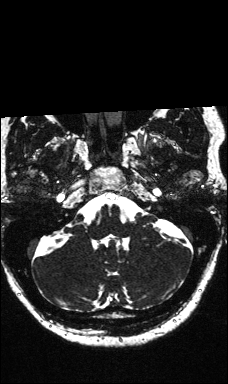
Axial MRI of the internal auditory canals at 1.5 T in a woman, from routine clinical care. The patient's right is on the left of the image.
Slice 20 of 60, heavily T2-weighted 3D CISS (0.6 mm spacing, numbered from below).
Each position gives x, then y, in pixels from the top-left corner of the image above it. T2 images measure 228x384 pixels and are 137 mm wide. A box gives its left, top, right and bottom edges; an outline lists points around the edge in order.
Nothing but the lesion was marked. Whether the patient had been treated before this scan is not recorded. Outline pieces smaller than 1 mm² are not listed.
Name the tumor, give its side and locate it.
There is a right-sided acoustic neuroma (vestibular schwannoma), box [77, 215, 83, 222]. On this slice it is 5.4 mm along its longest axis and 4.6 mm across.
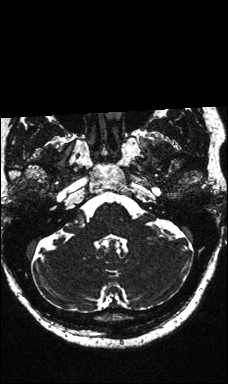
Slice 22 of 60.
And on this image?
Tumor: box [71, 210, 87, 230]. On this slice it is 13 mm along its longest axis and 10 mm across. Its signal is lower than that of CSF on this sequence.
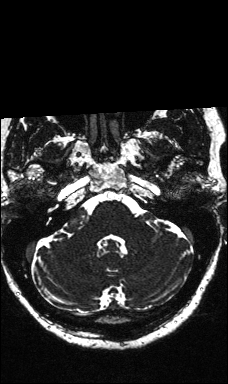
Slice 24 of 60.
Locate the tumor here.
Tumor: box [69, 207, 89, 231]. On this slice it is 16 mm along its longest axis and 12 mm across.
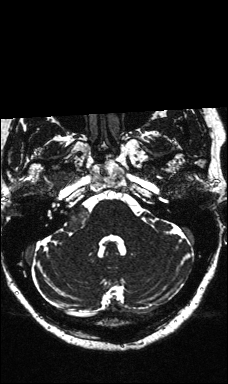
Slice 26 of 60.
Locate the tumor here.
Tumor: box [67, 205, 90, 232]. On this slice it is 18 mm along its longest axis and 14 mm across. It is darker than the cerebrospinal fluid.
These levels pass through the lower part of a right acoustic neuroma (vestibular schwannoma) that spans 13 mm from bottom to top.